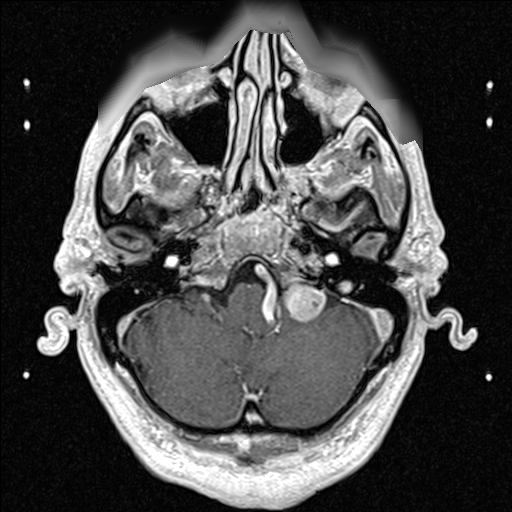
Axial MRI of the head at 1.5 T in a 84-year-old man, acquired for Gamma Knife radiosurgery planning. The patient's right is on the left of the image.
Slice 29 of 120, contrast-enhanced T1-weighted (1.5 mm spacing, numbered from below).
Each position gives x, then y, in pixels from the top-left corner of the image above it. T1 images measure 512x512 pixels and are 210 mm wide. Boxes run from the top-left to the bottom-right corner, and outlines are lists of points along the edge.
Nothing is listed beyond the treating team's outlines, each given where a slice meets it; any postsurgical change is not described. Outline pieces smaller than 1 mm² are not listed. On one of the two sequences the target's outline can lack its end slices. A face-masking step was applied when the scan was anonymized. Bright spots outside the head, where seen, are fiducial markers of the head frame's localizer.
On the patient's left side there is a vestibular schwannoma (acoustic neuroma): box left=284, top=286, right=326, bottom=323. Longest in-plane diameter 18 mm, perpendicular width 16 mm. The lesion enhances.
This level passes through the lower part of the tumor, which is 30 mm tall in all.